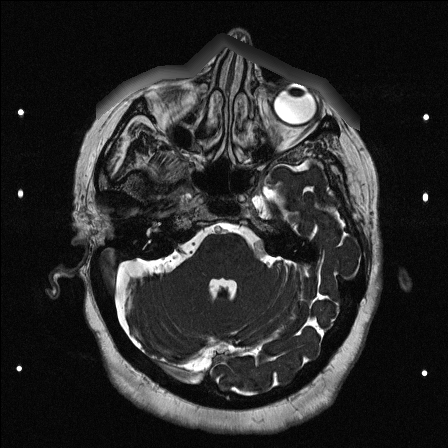
MRI through the posterior fossa, axial plane, 1.5 T. 78-year-old female patient; planning study for stereotactic radiosurgery. Anterior is up and the patient's left is on the viewer's right.
CISS image, slice 31/80 from the bottom; slice spacing 1.5 mm.
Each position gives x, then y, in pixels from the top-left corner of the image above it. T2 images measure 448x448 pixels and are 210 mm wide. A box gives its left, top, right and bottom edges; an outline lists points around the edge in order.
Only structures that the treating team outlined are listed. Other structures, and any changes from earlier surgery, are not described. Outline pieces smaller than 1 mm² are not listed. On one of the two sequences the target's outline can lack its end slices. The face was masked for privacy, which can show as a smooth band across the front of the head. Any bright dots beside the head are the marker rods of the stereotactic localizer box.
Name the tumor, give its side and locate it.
There is a left-sided acoustic neuroma (vestibular schwannoma), box left=254, top=240, right=267, bottom=260. It measures 9.4 x 6.2 mm on this slice (longest diameter and the width at right angles to it). Its signal is lower than that of CSF on this sequence.
This level passes through the upper part of the tumor, which is 9 mm tall in all.